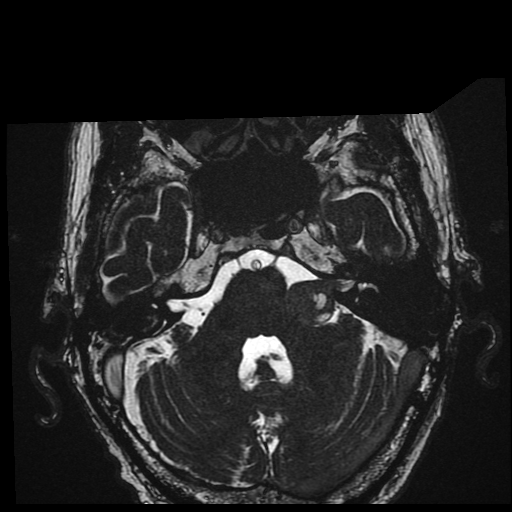
Axial 1.5 T MRI through the temporal bones and posterior fossa of a male patient; standard radiological display.
Slice 36 of 64, FIESTA (0.5 mm spacing, numbered from below).
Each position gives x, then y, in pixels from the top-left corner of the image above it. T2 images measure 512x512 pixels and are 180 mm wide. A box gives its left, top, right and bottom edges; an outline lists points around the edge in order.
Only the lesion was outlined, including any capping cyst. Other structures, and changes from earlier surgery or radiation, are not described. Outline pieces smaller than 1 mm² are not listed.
Vestibular schwannoma on the left, box left=286, top=279, right=341, bottom=326. Longest in-plane diameter 22 mm, perpendicular width 17 mm. Compared with the bright fluid it appears gray.
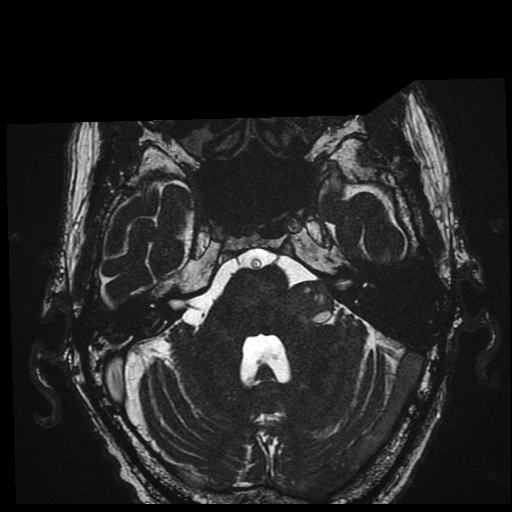
1 mm higher: slice 38/64.
Tumor: box left=286, top=280, right=335, bottom=327. Longest in-plane diameter 19 mm, perpendicular width 18 mm.
These levels pass through the middle part of the tumor, which is 17 mm tall in all.